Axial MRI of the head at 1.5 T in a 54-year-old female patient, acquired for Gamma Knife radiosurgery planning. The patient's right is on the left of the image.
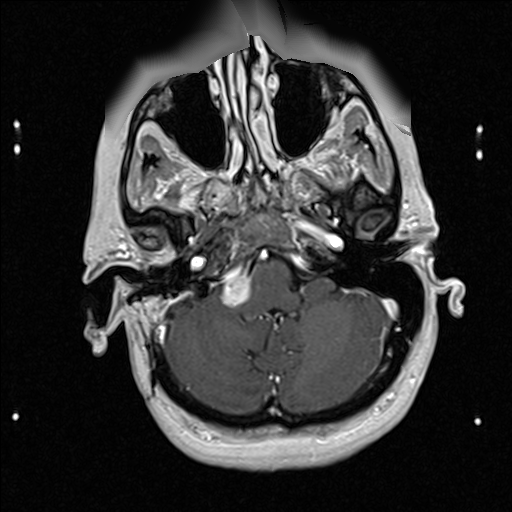
Slice 30 of 120, post-gadolinium T1-weighted (1.5 mm spacing, numbered from below).
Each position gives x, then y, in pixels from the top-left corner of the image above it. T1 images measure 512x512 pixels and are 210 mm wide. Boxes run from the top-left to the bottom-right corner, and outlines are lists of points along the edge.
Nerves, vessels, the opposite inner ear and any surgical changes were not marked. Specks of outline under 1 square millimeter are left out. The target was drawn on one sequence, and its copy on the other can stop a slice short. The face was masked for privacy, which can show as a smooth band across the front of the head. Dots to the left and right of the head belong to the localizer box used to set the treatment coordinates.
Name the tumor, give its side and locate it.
Right acoustic neuroma (vestibular schwannoma): outline (x=251, y=277), (x=250, y=294), (x=246, y=301), (x=233, y=307), (x=223, y=303), (x=221, y=298), (x=223, y=293), (x=225, y=282), (x=227, y=279), (x=240, y=274), (x=247, y=277). It measures 16 x 12 mm on this slice (longest diameter and the width at right angles to it). It enhances strongly and fairly evenly.
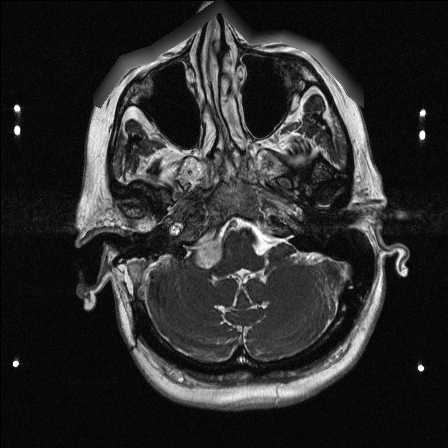
Thin-slice T2-weighted CISS image at about the same level (slice 30 of 80).
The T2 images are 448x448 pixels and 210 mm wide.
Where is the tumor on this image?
Tumor: outline (x=222, y=242), (x=221, y=257), (x=218, y=262), (x=206, y=268), (x=198, y=265), (x=196, y=260), (x=199, y=246), (x=201, y=244), (x=213, y=238), (x=219, y=242). It measures 16 x 12 mm on this slice (longest diameter and the width at right angles to it).
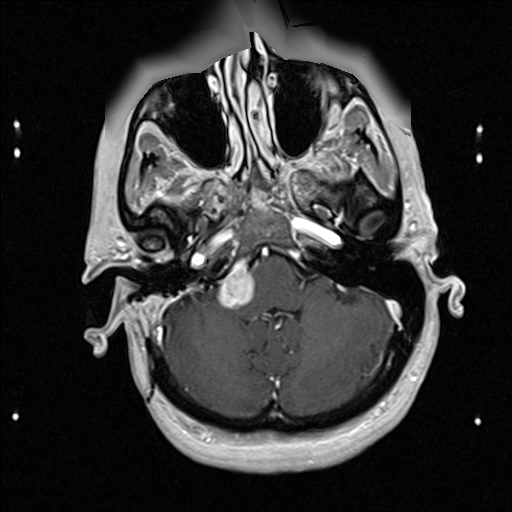
Post-gadolinium T1-weighted, one slice higher (31/120).
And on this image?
Tumor: outline (x=239, y=266), (x=246, y=266), (x=248, y=272), (x=251, y=273), (x=254, y=282), (x=253, y=296), (x=249, y=302), (x=237, y=308), (x=225, y=307), (x=221, y=305), (x=218, y=298), (x=221, y=286), (x=220, y=283). It measures 19 x 14 mm on this slice (longest diameter and the width at right angles to it). The lesion enhances fairly homogeneously.
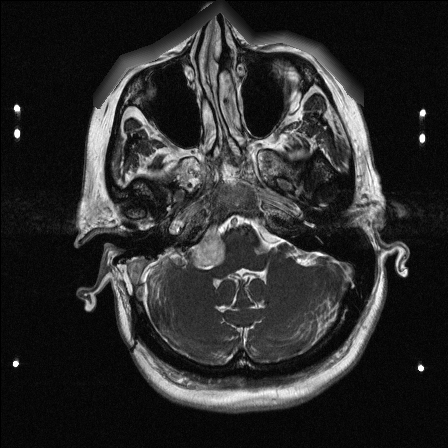
Thin-slice T2-weighted CISS image at about the same level (slice 31 of 80).
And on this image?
Tumor: outline (x=218, y=232), (x=219, y=237), (x=222, y=239), (x=225, y=246), (x=223, y=260), (x=218, y=265), (x=210, y=269), (x=198, y=267), (x=193, y=260), (x=196, y=249), (x=195, y=247), (x=210, y=233). It measures 19 x 15 mm on this slice (longest diameter and the width at right angles to it). Compared with the bright fluid it appears gray.
These levels pass through the lower part of a right acoustic neuroma (vestibular schwannoma) that spans 22 mm from bottom to top.